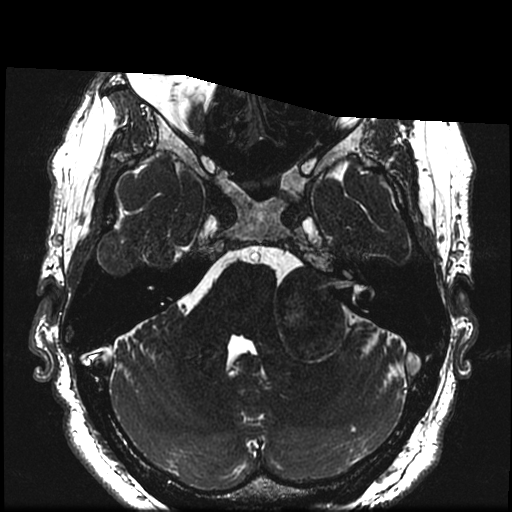
Axial 3 T MRI through the temporal bones and posterior fossa of a male patient; standard radiological display.
Slice 42 of 72, FIESTA (0.5 mm spacing, numbered from below).
FINDINGS:
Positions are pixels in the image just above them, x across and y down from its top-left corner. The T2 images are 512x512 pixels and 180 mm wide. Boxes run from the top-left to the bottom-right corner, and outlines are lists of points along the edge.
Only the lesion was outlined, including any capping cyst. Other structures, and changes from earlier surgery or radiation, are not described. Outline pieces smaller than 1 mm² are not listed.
There is a left-sided vestibular schwannoma (acoustic neuroma), box {"x1": 275, "y1": 268, "x2": 344, "y2": 359}. It measures 33 x 23 mm on this slice (longest diameter and the width at right angles to it). Compared with the bright fluid it appears gray.
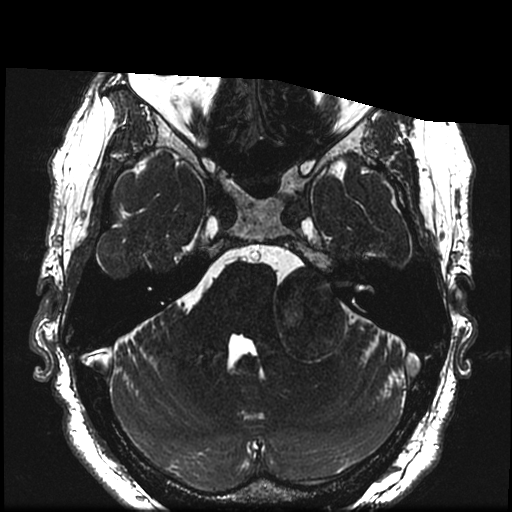
Slice 44 of 72.
Schwannoma, box {"x1": 275, "y1": 268, "x2": 346, "y2": 362}. It measures 34 x 24 mm on this slice (longest diameter and the width at right angles to it).
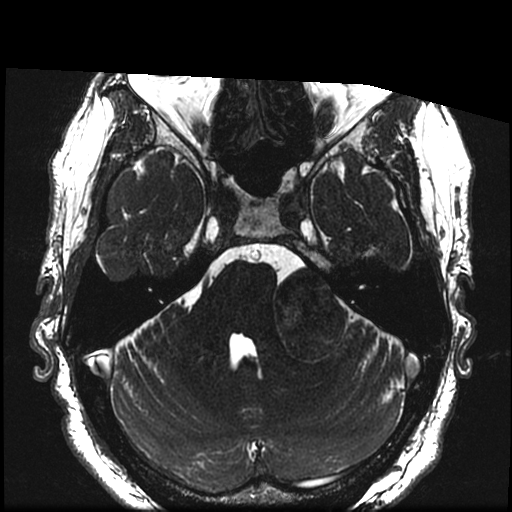
Slice 46 of 72.
Schwannoma, box {"x1": 275, "y1": 268, "x2": 349, "y2": 363}. It measures 34 x 26 mm on this slice (longest diameter and the width at right angles to it).
Summary:
These levels pass through the middle part of the tumor, which is 28 mm tall in all.